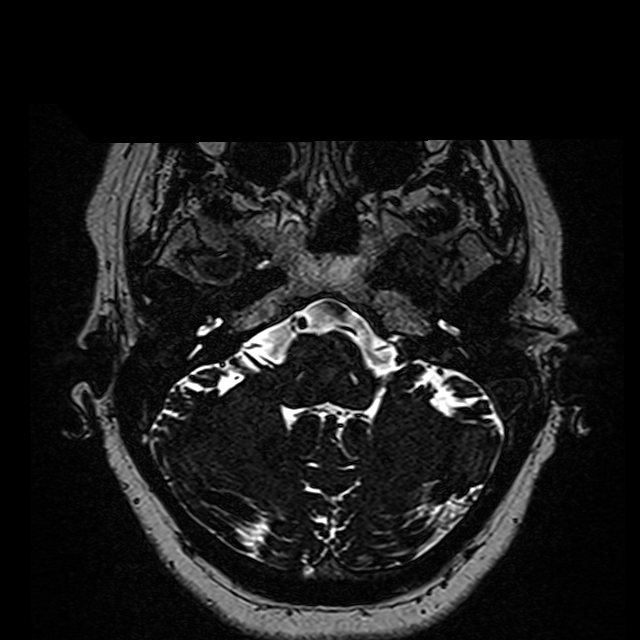
Axial MRI of the internal auditory canals at 1.5 T in a woman, from routine clinical care. The patient's right is on the left of the image.
T2-weighted 3D SPACE image, slice 23/60 from the bottom; slice spacing 0.7 mm.
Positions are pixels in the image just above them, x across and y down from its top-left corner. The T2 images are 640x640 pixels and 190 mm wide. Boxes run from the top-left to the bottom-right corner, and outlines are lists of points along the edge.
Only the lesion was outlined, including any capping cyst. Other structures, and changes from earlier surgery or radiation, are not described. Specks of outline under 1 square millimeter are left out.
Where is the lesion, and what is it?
On the patient's left side there is a vestibular schwannoma (acoustic neuroma): box x1=395, y1=338, x2=428, y2=364. It measures 10 x 7 mm on this slice (longest diameter and the width at right angles to it). Compared with the bright fluid it appears gray.
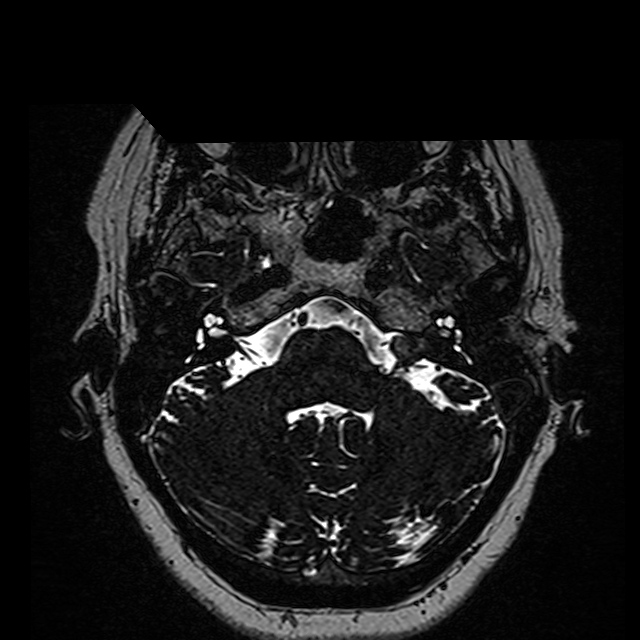
Slice 25 of 60, 1.4 mm higher.
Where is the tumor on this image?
Schwannoma, box x1=390, y1=335, x2=435, y2=367. It measures 13 x 10 mm on this slice (longest diameter and the width at right angles to it).
These levels pass through the lower part of a left vestibular schwannoma (acoustic neuroma) that spans 15 mm from bottom to top.